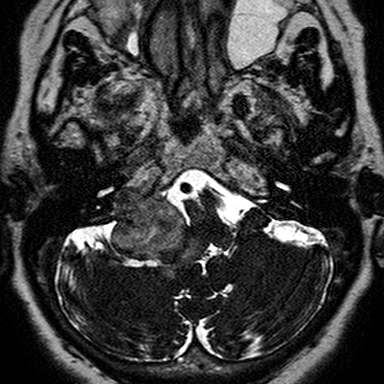
Routine clinical MRI of the inner ear region (axial, 1.5 T), female patient; right side of the patient on the left.
Slice 37 of 90, high-resolution T2-weighted (DRIVE) (0.6 mm spacing, numbered from below).
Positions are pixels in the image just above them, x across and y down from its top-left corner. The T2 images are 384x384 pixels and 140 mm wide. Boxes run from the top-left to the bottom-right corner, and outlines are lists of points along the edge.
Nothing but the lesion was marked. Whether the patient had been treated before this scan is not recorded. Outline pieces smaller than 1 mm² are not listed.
On the patient's right side there is a vestibular schwannoma: box {"left": 105, "top": 190, "right": 190, "bottom": 268}. Longest in-plane diameter 33 mm, perpendicular width 28 mm. It is darker than the cerebrospinal fluid.
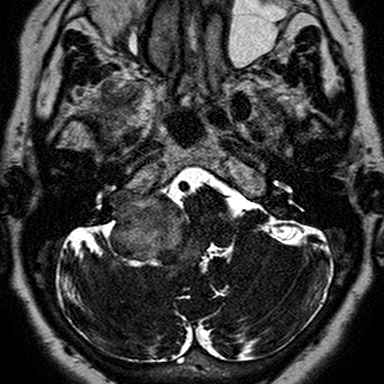
Slice 39 of 90.
Schwannoma, box {"left": 101, "top": 190, "right": 190, "bottom": 269}. Longest in-plane diameter 34 mm, perpendicular width 30 mm.
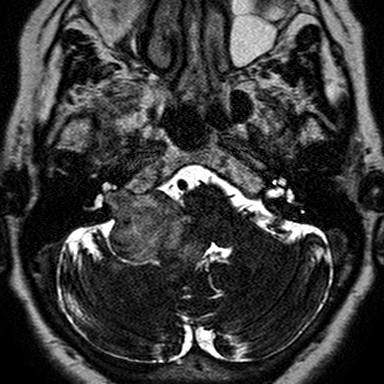
Slice 41 of 90.
Schwannoma, box {"left": 103, "top": 188, "right": 195, "bottom": 265}. Longest in-plane diameter 35 mm, perpendicular width 29 mm.
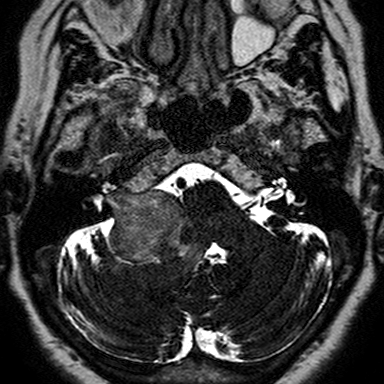
Slice 43 of 90.
Schwannoma, box {"left": 102, "top": 190, "right": 196, "bottom": 265}. Longest in-plane diameter 36 mm, perpendicular width 30 mm. It is darker than the cerebrospinal fluid.
These levels pass through the middle part of a right vestibular schwannoma that spans 32 mm from bottom to top.